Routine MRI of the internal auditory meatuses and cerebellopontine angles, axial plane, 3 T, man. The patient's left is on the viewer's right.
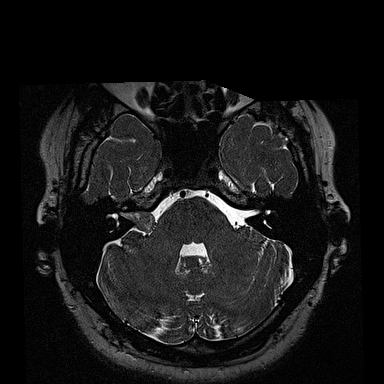
Heavily T2-weighted, slice 32 of 56 (counted upward, 0.5 mm apart).
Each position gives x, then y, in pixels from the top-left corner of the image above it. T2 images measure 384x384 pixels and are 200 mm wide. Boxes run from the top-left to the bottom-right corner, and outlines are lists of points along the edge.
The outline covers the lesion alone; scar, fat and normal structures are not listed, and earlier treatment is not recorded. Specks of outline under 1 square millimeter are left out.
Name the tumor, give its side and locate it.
Right vestibular schwannoma (acoustic neuroma): box {"x1": 121, "y1": 211, "x2": 156, "y2": 233}. Longest in-plane diameter 20 mm, perpendicular width 12 mm. Compared with the bright fluid it appears gray.
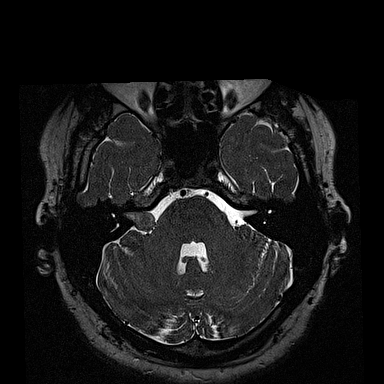
1 mm higher: slice 34/56.
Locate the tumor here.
The tumor on this image: box {"x1": 123, "y1": 211, "x2": 155, "y2": 231}. Longest in-plane diameter 18 mm, perpendicular width 10 mm.
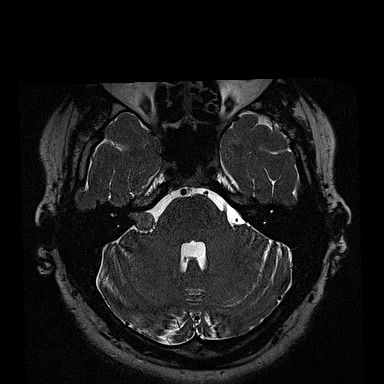
1 mm higher: slice 36/56.
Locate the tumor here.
The tumor on this image: box {"x1": 129, "y1": 211, "x2": 154, "y2": 231}. Longest in-plane diameter 14 mm, perpendicular width 11 mm. Its signal is lower than that of CSF on this sequence.
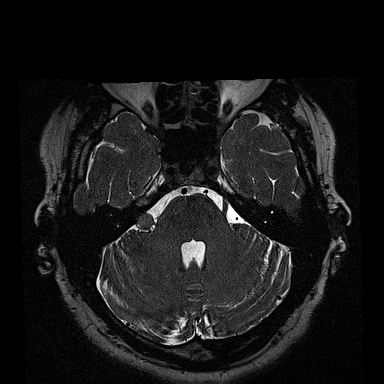
1 mm higher: slice 38/56.
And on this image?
The tumor on this image: box {"x1": 136, "y1": 213, "x2": 154, "y2": 230}. Longest in-plane diameter 10 mm, perpendicular width 8.7 mm.
Right vestibular schwannoma (acoustic neuroma), 20 x 12 mm at its widest on T2, 12 mm craniocaudally; volume 0.77 cm³.